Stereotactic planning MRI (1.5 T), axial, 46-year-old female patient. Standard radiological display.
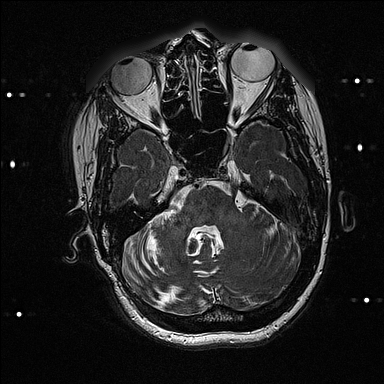
T2-weighted 3D turbo spin-echo, slice 28 of 40 (counted upward, 1.5 mm apart).
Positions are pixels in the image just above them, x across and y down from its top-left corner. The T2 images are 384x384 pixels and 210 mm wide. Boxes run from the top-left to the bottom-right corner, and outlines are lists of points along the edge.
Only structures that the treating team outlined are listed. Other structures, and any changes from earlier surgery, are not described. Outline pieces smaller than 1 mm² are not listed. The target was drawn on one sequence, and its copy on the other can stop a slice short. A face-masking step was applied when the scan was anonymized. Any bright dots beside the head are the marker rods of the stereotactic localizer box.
Vestibular schwannoma on the right, box {"x1": 166, "y1": 204, "x2": 178, "y2": 212}. Longest in-plane diameter 6.5 mm, perpendicular width 3.9 mm.
This level passes through the upper part of the tumor, which is 12 mm tall in all.